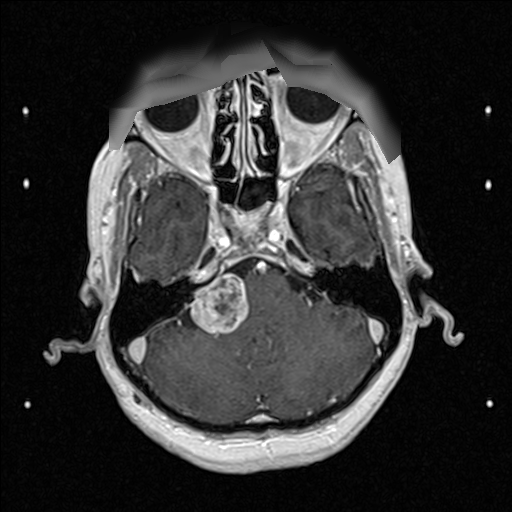
Axial MRI of the head at 1.5 T in a 75-year-old woman, acquired for Gamma Knife radiosurgery planning. The patient's right is on the left of the image.
Contrast-enhanced T1-weighted, slice 41 of 120 (counted upward, 1.5 mm apart).
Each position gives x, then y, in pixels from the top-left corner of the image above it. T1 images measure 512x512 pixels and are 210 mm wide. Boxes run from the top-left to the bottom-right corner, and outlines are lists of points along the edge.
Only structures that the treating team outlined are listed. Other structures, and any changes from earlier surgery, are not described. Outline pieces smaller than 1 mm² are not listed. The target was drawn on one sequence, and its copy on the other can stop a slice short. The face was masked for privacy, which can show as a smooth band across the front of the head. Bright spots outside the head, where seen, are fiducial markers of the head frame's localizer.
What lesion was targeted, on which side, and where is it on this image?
Vestibular schwannoma (acoustic neuroma) on the right, box [191, 273, 249, 335]. On this slice it is 26 mm along its longest axis and 24 mm across. Enhancement is heterogeneous, with some poorly enhancing parts.
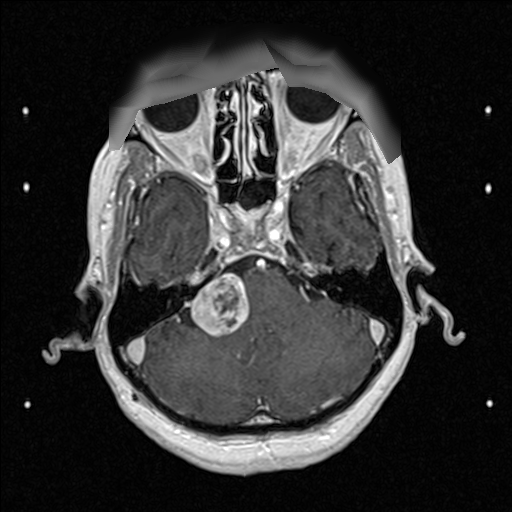
Next slice up, contrast-enhanced T1-weighted (42 of 120).
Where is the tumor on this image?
Schwannoma, box [191, 273, 250, 337]. On this slice it is 27 mm along its longest axis and 24 mm across.
The tumor is at its widest on T1 slice 42: 27 x 24 mm. Over all slices it is 22 mm tall, with a volume of 6.6 cm³.